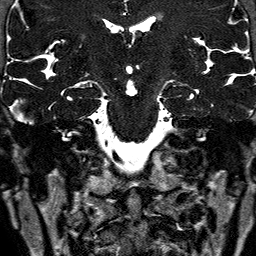
Routine MRI of the internal auditory meatuses and cerebellopontine angles, coronal plane, 1.5 T, female patient. The patient's left is on the viewer's right.
Slice 18 of 40, T2-weighted 3D DRIVE (0.7 mm spacing, numbered from anterior to posterior).
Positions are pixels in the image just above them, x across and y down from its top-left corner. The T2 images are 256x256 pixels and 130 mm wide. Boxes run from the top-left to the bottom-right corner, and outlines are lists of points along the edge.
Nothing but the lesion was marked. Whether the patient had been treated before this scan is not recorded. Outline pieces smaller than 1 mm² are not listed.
Vestibular schwannoma on the left, box {"x1": 182, "y1": 130, "x2": 199, "y2": 136}. On this slice it is 8.6 mm along its longest axis and 3.6 mm across.
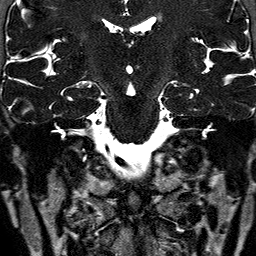
Slice 20 of 40.
Tumor: box {"x1": 178, "y1": 130, "x2": 200, "y2": 136}. On this slice it is 11 mm along its longest axis and 4.6 mm across.
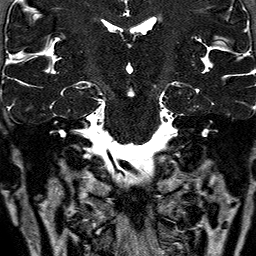
Slice 22 of 40.
Tumor: box {"x1": 178, "y1": 130, "x2": 197, "y2": 136}. On this slice it is 9.9 mm along its longest axis and 4.5 mm across.
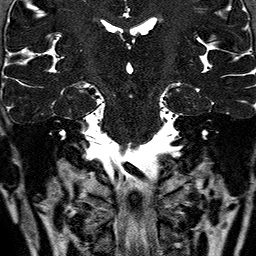
Slice 24 of 40.
Tumor: box {"x1": 178, "y1": 130, "x2": 193, "y2": 135}. On this slice it is 7.8 mm along its longest axis and 2.8 mm across.
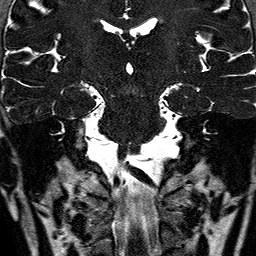
Slice 26 of 40.
Tumor: box {"x1": 181, "y1": 133, "x2": 187, "y2": 134}. On this slice it is 3 mm along its longest axis and 0.9 mm across.
These levels pass through most of a left vestibular schwannoma that spans 7.7 mm from front to back.